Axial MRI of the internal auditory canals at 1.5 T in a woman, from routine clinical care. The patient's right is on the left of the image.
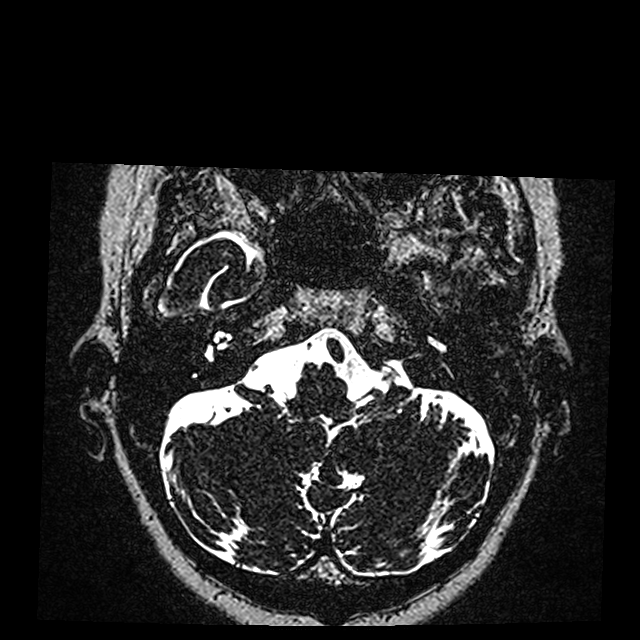
Heavily T2-weighted image, slice 18/72 from the bottom; slice spacing 0.6 mm.
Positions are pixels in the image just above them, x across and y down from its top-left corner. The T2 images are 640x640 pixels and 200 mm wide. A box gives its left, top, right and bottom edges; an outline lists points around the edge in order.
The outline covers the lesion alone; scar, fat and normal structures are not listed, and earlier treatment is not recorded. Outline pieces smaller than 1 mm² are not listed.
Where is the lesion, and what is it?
Left vestibular schwannoma (acoustic neuroma): box left=382, top=370, right=394, bottom=383. On this slice it is 5.1 mm along its longest axis and 3.6 mm across. This is the lowest slice with a tumor outline.
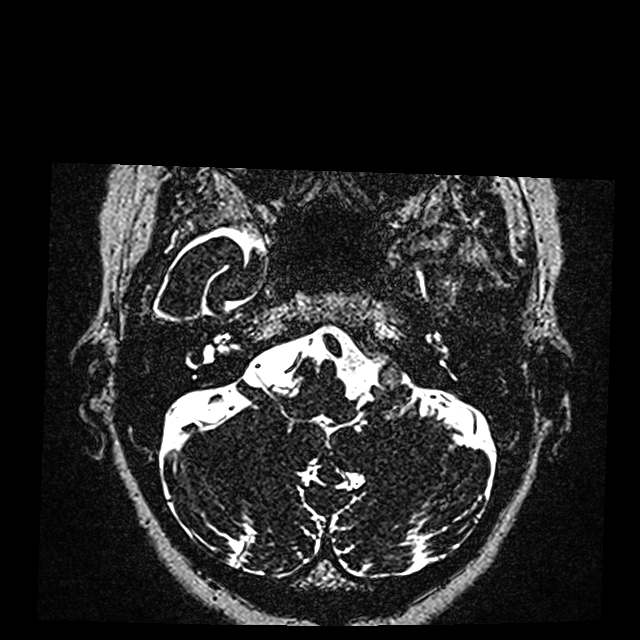
Slice 20 of 72.
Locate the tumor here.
Schwannoma, box left=378, top=359, right=402, bottom=391. On this slice it is 10 mm along its longest axis and 8 mm across. It is darker than the cerebrospinal fluid.
These levels pass through the lower part of a left vestibular schwannoma (acoustic neuroma) that spans 17 mm from bottom to top.